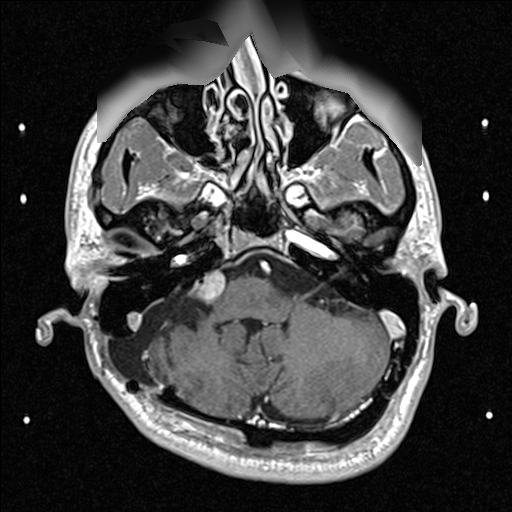
37-year-old man. Axial 1.5 T MRI through the skull base and posterior fossa, done to plan Gamma Knife treatment; right side of the patient on the left.
Contrast-enhanced T1-weighted, slice 43 of 120 (counted upward, 1.5 mm apart).
FINDINGS:
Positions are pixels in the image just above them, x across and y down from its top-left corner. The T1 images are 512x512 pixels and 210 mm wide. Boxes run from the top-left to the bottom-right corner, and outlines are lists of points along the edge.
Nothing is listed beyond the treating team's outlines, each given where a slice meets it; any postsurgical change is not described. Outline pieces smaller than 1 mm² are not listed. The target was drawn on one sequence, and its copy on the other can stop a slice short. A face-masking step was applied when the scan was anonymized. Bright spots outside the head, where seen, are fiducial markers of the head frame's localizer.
On the patient's right side there is a vestibular schwannoma: outline (204 301), (196 295), (201 287), (205 283), (205 277), (210 276), (216 271), (218 271), (224 277), (224 289), (220 295), (211 301). It measures 14 x 9.5 mm on this slice (longest diameter and the width at right angles to it). The lesion enhances fairly homogeneously.
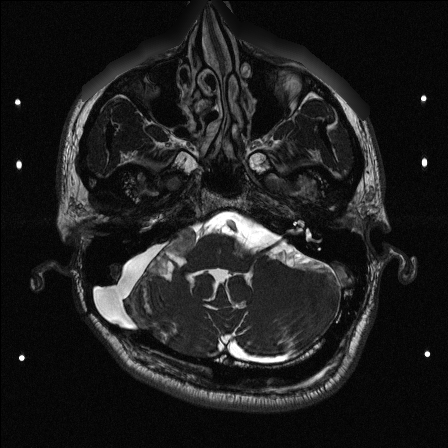
Nearly the same level, thin-slice T2-weighted CISS, slice 29/80.
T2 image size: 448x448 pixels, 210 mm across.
Tumor: outline (194 231), (196 235), (195 241), (191 249), (182 255), (177 254), (171 250), (171 249), (178 238), (178 233), (183 232), (188 228). It measures 14 x 9.5 mm on this slice (longest diameter and the width at right angles to it). It is darker than the cerebrospinal fluid.
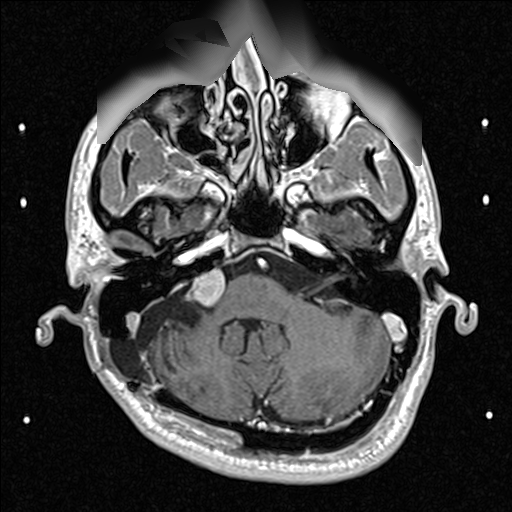
Slice 44 of 120, contrast-enhanced T1-weighted.
Tumor: outline (194 298), (196 286), (194 283), (195 279), (205 274), (208 274), (215 269), (220 270), (224 276), (225 283), (224 291), (218 300), (209 306), (204 305). It measures 16 x 13 mm on this slice (longest diameter and the width at right angles to it). Enhancement is strong and mostly uniform.
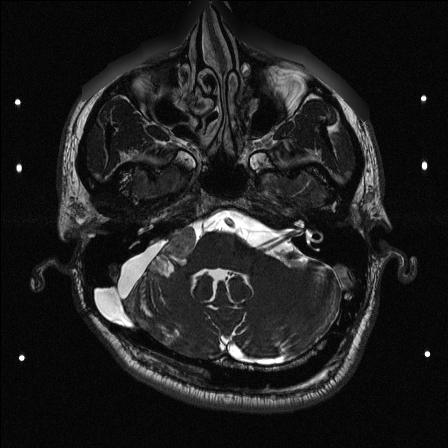
Nearly the same level, thin-slice T2-weighted CISS, slice 30/80.
Tumor: outline (192 228), (195 235), (195 243), (189 253), (182 258), (177 257), (169 252), (168 248), (170 241), (168 238), (170 234), (178 230), (181 230), (187 226). It measures 16 x 13 mm on this slice (longest diameter and the width at right angles to it). It is darker than the cerebrospinal fluid.
Cochlea on the right, box {"x1": 148, "y1": 224, "x2": 154, "y2": 230}.
Summary:
These levels pass through the lower part of the tumor, which is 20 mm tall in all.
At their closest over all slices, the outlines of the tumor and the cochlea are 6.5 mm apart.